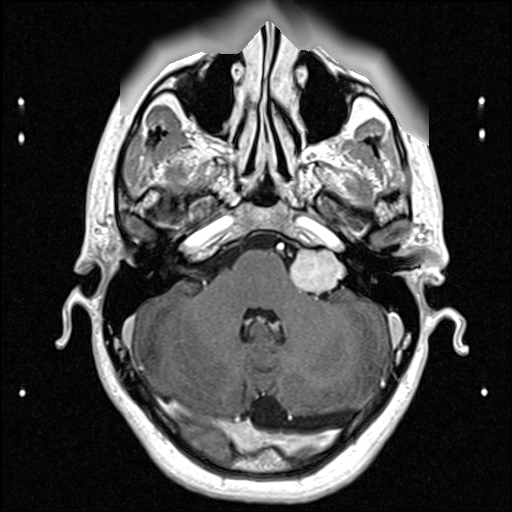
36-year-old male patient. Axial 1.5 T MRI through the skull base and posterior fossa, done to plan Gamma Knife treatment; right side of the patient on the left.
Slice 32 of 120, post-gadolinium T1-weighted (1.5 mm spacing, numbered from below).
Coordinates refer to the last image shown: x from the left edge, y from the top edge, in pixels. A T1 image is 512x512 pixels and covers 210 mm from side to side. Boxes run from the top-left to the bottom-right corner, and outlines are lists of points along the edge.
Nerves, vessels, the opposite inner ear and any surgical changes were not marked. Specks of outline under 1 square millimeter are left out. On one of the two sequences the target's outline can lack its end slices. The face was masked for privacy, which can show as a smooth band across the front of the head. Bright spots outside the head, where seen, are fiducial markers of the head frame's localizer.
Left vestibular schwannoma: box {"left": 290, "top": 249, "right": 345, "bottom": 292}. On this slice it is 23 mm along its longest axis and 18 mm across. It enhances strongly and fairly evenly.
Left cochlea: box {"left": 347, "top": 258, "right": 356, "bottom": 266}.
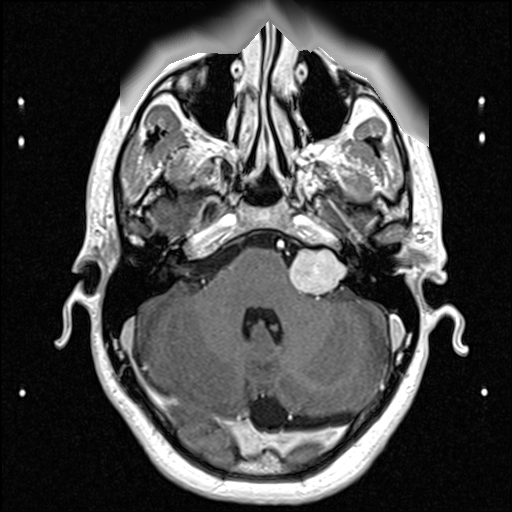
Post-gadolinium T1-weighted, one slice higher (33/120).
Tumor: box {"left": 289, "top": 249, "right": 347, "bottom": 294}. On this slice it is 24 mm along its longest axis and 19 mm across. The lesion enhances fairly homogeneously.
Left cochlea: box {"left": 346, "top": 256, "right": 358, "bottom": 265}.
These levels pass through the middle part of the tumor, which is 16 mm tall in all.
The shortest distance from the tumor to the cochlea, over all slices, is 1.9 mm.